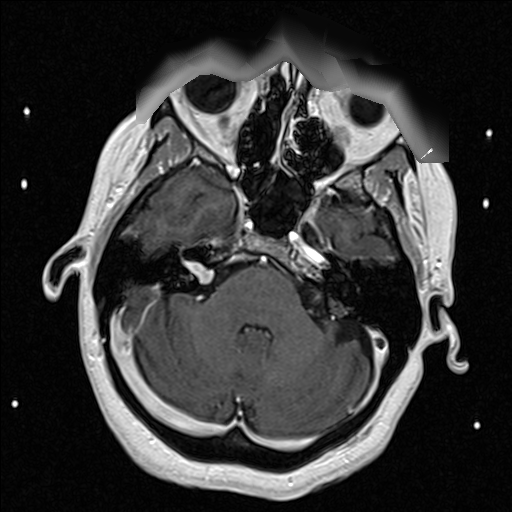
Axial MRI of the head at 1.5 T in a 54-year-old woman, acquired for Gamma Knife radiosurgery planning. The patient's right is on the left of the image.
Contrast-enhanced T1-weighted, slice 41 of 120 (counted upward, 1.5 mm apart).
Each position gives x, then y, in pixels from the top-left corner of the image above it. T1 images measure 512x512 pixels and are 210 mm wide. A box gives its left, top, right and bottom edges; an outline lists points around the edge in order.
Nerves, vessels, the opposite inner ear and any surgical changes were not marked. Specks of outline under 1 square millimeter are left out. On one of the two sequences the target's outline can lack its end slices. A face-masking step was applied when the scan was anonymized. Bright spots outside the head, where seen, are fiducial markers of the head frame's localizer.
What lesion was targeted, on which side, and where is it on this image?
There is a right-sided acoustic neuroma (vestibular schwannoma), outline [183, 260], [199, 263], [207, 270], [213, 270], [214, 272], [214, 276], [210, 282], [206, 284], [200, 283], [198, 278], [191, 272], [183, 264]. It measures 14 x 7.5 mm on this slice (longest diameter and the width at right angles to it). It enhances strongly and fairly evenly.
The tumor is at its widest on T1 slice 41: 14 x 7.5 mm. Over all slices it is 7.5 mm tall, with a volume of 0.25 cm³.